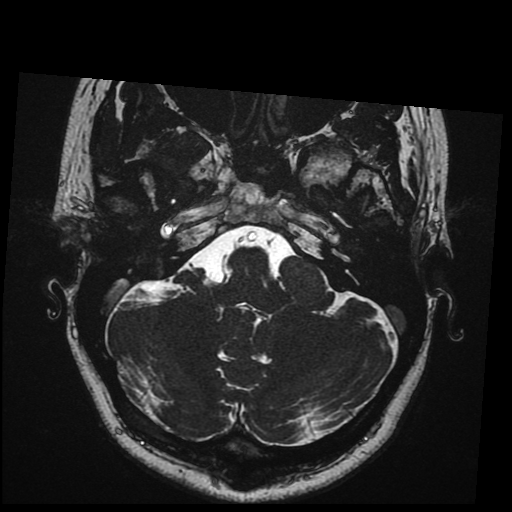
Axial MRI of the internal auditory canals at 1.5 T in a female patient, from routine clinical care. The patient's right is on the left of the image.
Heavily T2-weighted 3D FIESTA, slice 27 of 68 (counted upward, 0.5 mm apart).
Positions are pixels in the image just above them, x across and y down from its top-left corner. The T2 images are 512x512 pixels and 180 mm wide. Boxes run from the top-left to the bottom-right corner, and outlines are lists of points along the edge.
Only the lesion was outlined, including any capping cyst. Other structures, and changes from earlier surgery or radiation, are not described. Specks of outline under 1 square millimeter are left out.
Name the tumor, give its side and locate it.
Left vestibular schwannoma (acoustic neuroma): outline [284, 258], [279, 264], [283, 288], [304, 308], [313, 308], [322, 303], [328, 292], [320, 269], [310, 262], [306, 262], [302, 256], [291, 255]. It measures 21 x 14 mm on this slice (longest diameter and the width at right angles to it). Its signal is lower than that of CSF on this sequence.
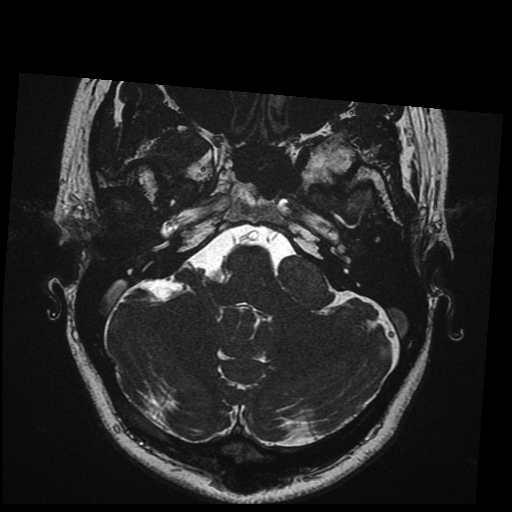
Slice 29 of 68, 1 mm higher.
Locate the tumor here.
Schwannoma, outline [284, 257], [278, 267], [277, 277], [282, 282], [285, 292], [303, 308], [311, 309], [324, 304], [330, 295], [328, 281], [322, 271], [298, 255], [290, 254]. It measures 22 x 15 mm on this slice (longest diameter and the width at right angles to it).
These levels pass through the lower part of the tumor, which is 20 mm tall in all.